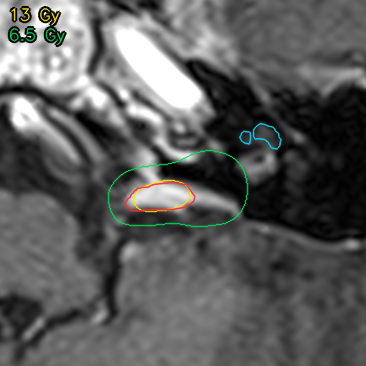
Gamma Knife treatment plan for a 47-year-old male patient, shown on enlarged axial MRI (50 mm across). The patient's right is on the left of the image.
Post-gadolinium T1-weighted, lower part of the target.
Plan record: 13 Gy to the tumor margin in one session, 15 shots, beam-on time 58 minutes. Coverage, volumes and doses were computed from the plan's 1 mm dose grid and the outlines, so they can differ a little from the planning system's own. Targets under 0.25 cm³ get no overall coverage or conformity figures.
The red line is the outline of the target, a left acoustic neuroma (vestibular schwannoma). The yellow line is the prescription isodose, 13 Gy, and the green line is half of it, 6.5 Gy. Cyan: the left cochlea. On this slice about 87% of the target is inside the prescription isodose. On this slice the 6.5 Gy line does not reach the cochlea.
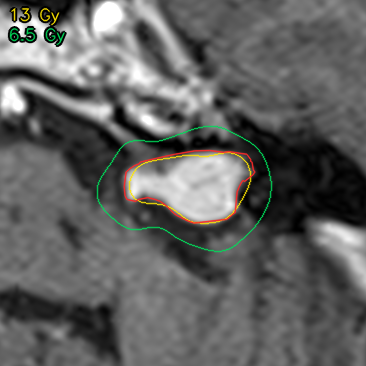
Level of the largest cross-section, post-gadolinium T1-weighted.
On this slice about 91% of the target is inside the prescription isodose.
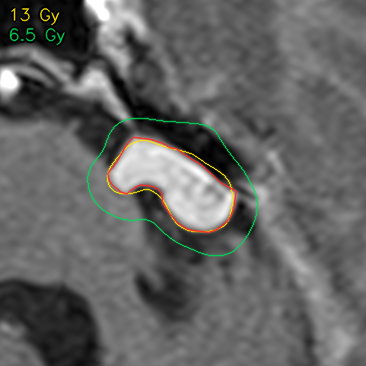
Post-gadolinium T1-weighted, upper part of the target.
On this slice about 97% of the target is inside the prescription isodose.
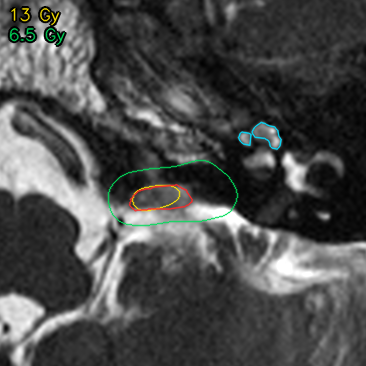
Cochlear level, high-resolution T2-weighted (CISS).
On this slice the 6.5 Gy line does not reach the cochlea.
The 13 Gy line is the 49% isodose (maximum about 26 Gy). It encloses 1.4 cm³ and covers about 94% of the 1.3 cm³ target, with selectivity near 0.86, a Paddick index near 0.82 and a gradient index near 2.8.
Over all its slices, the cochlea receives a mean dose of about 3.1 Gy and a maximum of about 5.2 Gy.